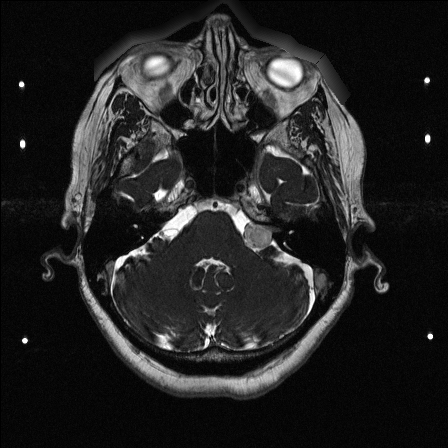
Axial MRI of the head at 1.5 T in a 71-year-old female patient, acquired for Gamma Knife radiosurgery planning. The patient's right is on the left of the image.
High-resolution T2-weighted (CISS), slice 39 of 80 (counted upward, 1.5 mm apart).
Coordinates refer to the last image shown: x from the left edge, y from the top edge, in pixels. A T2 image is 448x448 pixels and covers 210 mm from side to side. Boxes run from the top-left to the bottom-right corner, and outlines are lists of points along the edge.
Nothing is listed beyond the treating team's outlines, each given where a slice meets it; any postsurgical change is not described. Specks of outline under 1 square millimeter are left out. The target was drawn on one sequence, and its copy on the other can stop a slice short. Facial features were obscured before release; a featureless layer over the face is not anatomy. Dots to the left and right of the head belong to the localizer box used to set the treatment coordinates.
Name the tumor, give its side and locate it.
There is a left-sided vestibular schwannoma, outline (270 243), (263 248), (250 247), (246 244), (245 241), (245 230), (246 226), (252 224), (268 228), (272 231). Longest in-plane diameter 14 mm, perpendicular width 12 mm. Its signal is lower than that of CSF on this sequence.
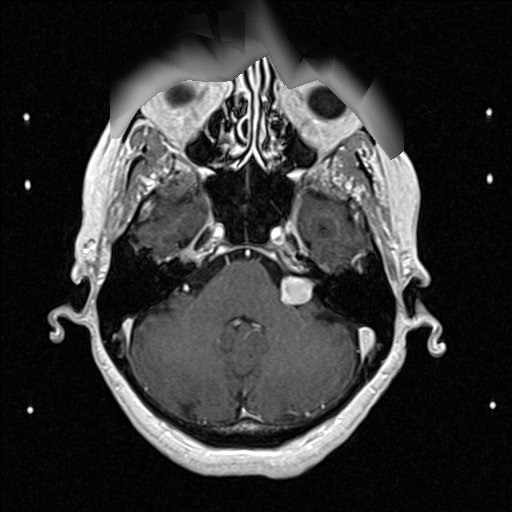
The matching contrast-enhanced T1-weighted 3D gradient-echo slice (40 of 120).
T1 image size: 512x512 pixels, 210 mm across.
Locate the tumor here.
Tumor: outline (283 299), (281 290), (282 282), (284 279), (289 276), (307 280), (312 284), (311 297), (306 302), (295 304), (288 304). Longest in-plane diameter 14 mm, perpendicular width 12 mm. The lesion enhances fairly homogeneously.
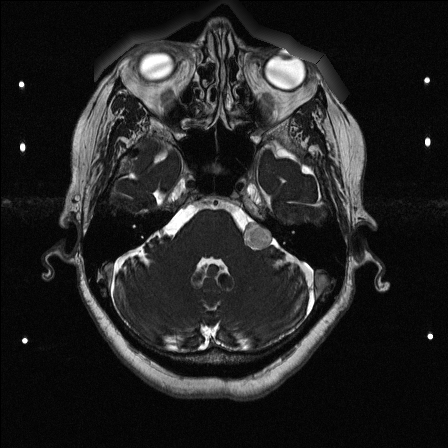
Next slice up, high-resolution T2-weighted (CISS) (40 of 80).
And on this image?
Tumor: outline (272 237), (270 244), (266 248), (263 249), (254 248), (248 246), (246 242), (244 238), (246 228), (247 226), (250 224), (257 224), (269 231). Longest in-plane diameter 14 mm, perpendicular width 12 mm. It is darker than the cerebrospinal fluid.
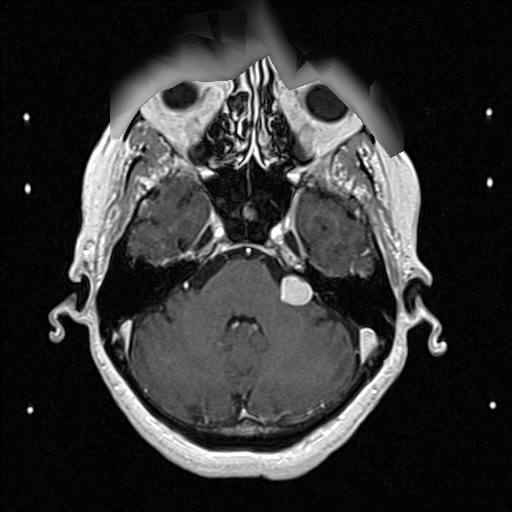
The matching contrast-enhanced T1-weighted 3D gradient-echo slice (41 of 120).
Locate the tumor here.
Tumor: outline (281 293), (283 280), (289 276), (296 277), (301 281), (308 284), (313 292), (309 301), (303 305), (292 305), (285 302). Longest in-plane diameter 14 mm, perpendicular width 12 mm. It enhances strongly and fairly evenly.
These levels pass through the middle part of a left vestibular schwannoma that spans 12 mm from bottom to top.